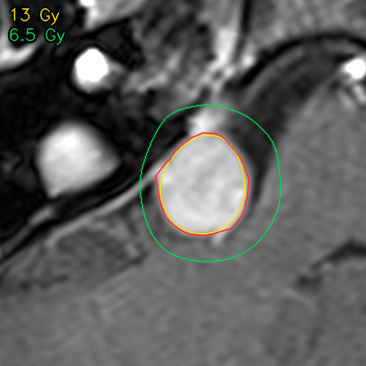
Radiosurgery plan review: outlines and dose lines on magnified axial MRI, field 50 mm wide, radiological orientation. 54-year-old female patient.
Lower level, T1-weighted with contrast.
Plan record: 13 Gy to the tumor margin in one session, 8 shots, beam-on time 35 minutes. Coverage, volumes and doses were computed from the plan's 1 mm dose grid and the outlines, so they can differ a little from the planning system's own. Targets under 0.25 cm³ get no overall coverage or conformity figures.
Red: the target, a right acoustic neuroma (vestibular schwannoma). Yellow: the 13 Gy prescription isodose line. Green: the 6.5 Gy line, half the prescription. On this slice about 91% of the target is inside the prescription isodose.
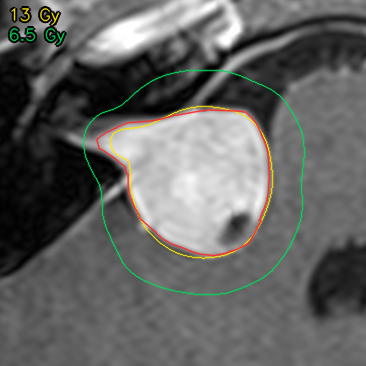
T1-weighted with contrast, largest cross-section of the target.
On this slice about 96% of the target is inside the prescription isodose.
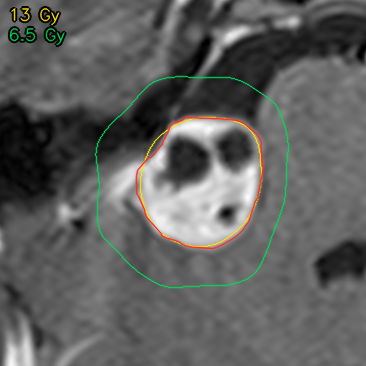
T1-weighted with contrast, upper part of the target.
On this slice about 96% of the target is inside the prescription isodose.
The 13 Gy line is the 46% isodose (maximum about 28 Gy). It encloses 4.1 cm³ and covers about 97% of the 4.0 cm³ target, with selectivity near 0.94, a Paddick index near 0.91 and a gradient index near 2.6.